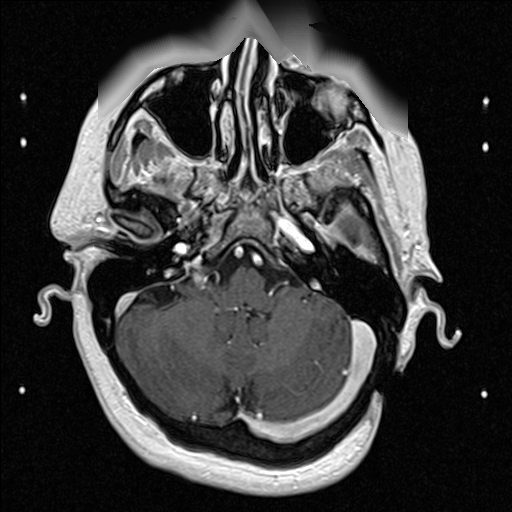
Axial MRI of the head at 1.5 T in a 62-year-old female patient, acquired for Gamma Knife radiosurgery planning. The patient's right is on the left of the image.
Post-gadolinium T1-weighted, slice 38 of 120 (counted upward, 1.5 mm apart).
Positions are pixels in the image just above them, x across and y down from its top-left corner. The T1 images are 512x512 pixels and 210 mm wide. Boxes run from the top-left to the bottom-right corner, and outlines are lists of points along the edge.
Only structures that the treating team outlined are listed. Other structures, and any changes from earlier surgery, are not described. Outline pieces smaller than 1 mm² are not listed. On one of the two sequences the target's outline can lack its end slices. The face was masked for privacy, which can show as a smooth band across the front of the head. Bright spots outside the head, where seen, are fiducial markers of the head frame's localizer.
On the patient's right side there is an acoustic neuroma (vestibular schwannoma): box {"left": 194, "top": 273, "right": 203, "bottom": 283}. It measures 4.6 x 3.9 mm on this slice (longest diameter and the width at right angles to it). It is bright after contrast. The tumor's outline begins on this slice and continues upward.
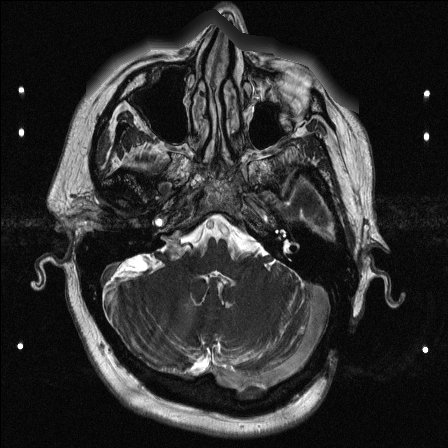
High-resolution T2-weighted (CISS), slice 27 of 80 (counted upward, 1.5 mm apart).
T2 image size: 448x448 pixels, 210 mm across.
Tumor: outline [180,258], [170,256], [167,252], [167,247], [171,240], [179,241], [185,249], [185,253]. It measures 9.4 x 8 mm on this slice (longest diameter and the width at right angles to it). It is darker than the cerebrospinal fluid.
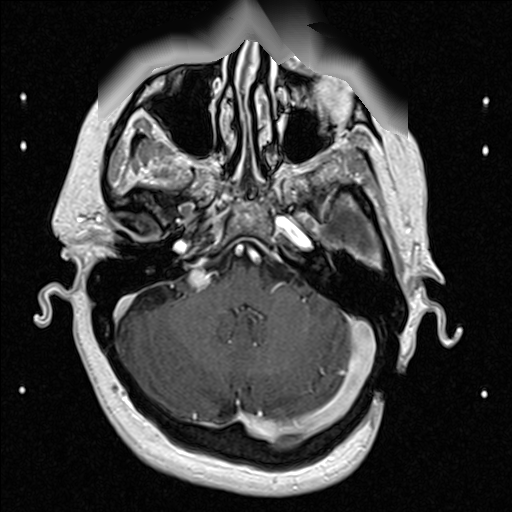
The matching post-gadolinium T1-weighted slice (39 of 120).
Tumor: outline [194,268], [204,269], [210,279], [210,283], [205,289], [197,288], [193,287], [189,282], [189,277]. It measures 9.6 x 8.2 mm on this slice (longest diameter and the width at right angles to it). It enhances strongly and fairly evenly.
These levels pass through the lower part of the tumor, which is 22 mm tall in all.